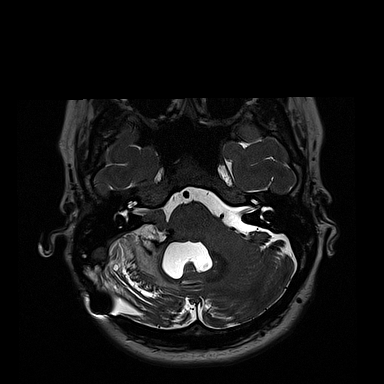
Axial 3 T MRI through the temporal bones and posterior fossa of a woman; standard radiological display.
Heavily T2-weighted image, slice 30/60 from the bottom; slice spacing 0.5 mm.
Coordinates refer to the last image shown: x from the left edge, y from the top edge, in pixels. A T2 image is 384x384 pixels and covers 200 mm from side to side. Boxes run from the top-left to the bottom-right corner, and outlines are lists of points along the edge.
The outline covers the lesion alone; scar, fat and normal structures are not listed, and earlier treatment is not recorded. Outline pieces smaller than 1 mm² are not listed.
Vestibular schwannoma on the right, box x1=141, y1=209, x2=167, y2=232. On this slice it is 14 mm along its longest axis and 11 mm across. Its signal is lower than that of CSF on this sequence.
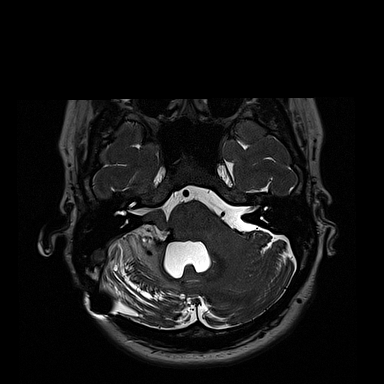
1 mm higher: slice 32/60.
Schwannoma, box x1=142, y1=209, x2=166, y2=231. On this slice it is 14 mm along its longest axis and 10 mm across. Its signal is lower than that of CSF on this sequence.
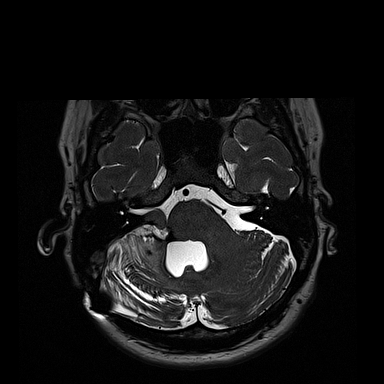
1 mm higher: slice 34/60.
Schwannoma, box x1=144, y1=209, x2=166, y2=230. On this slice it is 12 mm along its longest axis and 10 mm across.
These levels pass through the middle part of a right vestibular schwannoma that spans 20 mm from bottom to top.